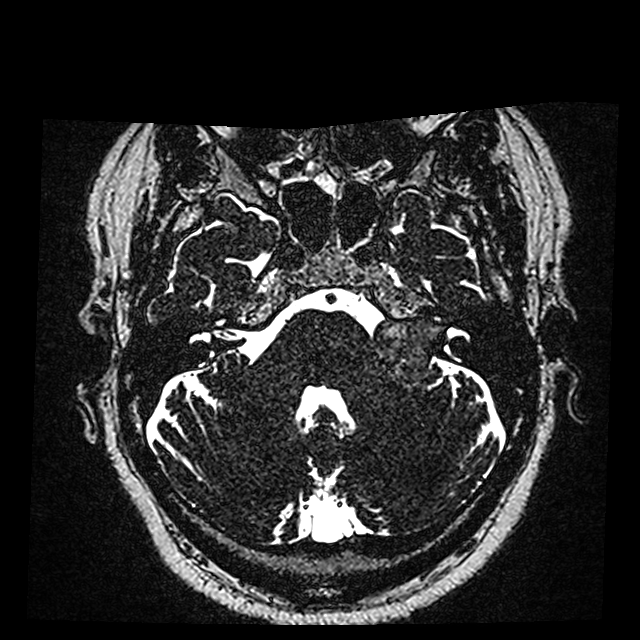
Routine MRI of the internal auditory meatuses and cerebellopontine angles, axial plane, 1.5 T, male patient. The patient's left is on the viewer's right.
High-resolution T2-weighted (SPACE) image, slice 39/72 from the bottom; slice spacing 0.6 mm.
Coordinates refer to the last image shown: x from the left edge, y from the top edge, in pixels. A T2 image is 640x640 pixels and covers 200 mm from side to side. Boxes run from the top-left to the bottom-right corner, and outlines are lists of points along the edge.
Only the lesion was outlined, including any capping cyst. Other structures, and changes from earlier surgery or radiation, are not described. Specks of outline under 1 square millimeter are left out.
On the patient's left side there is a vestibular schwannoma: box {"x1": 371, "y1": 318, "x2": 447, "y2": 388}. On this slice it is 25 mm along its longest axis and 25 mm across. Its signal is lower than that of CSF on this sequence.
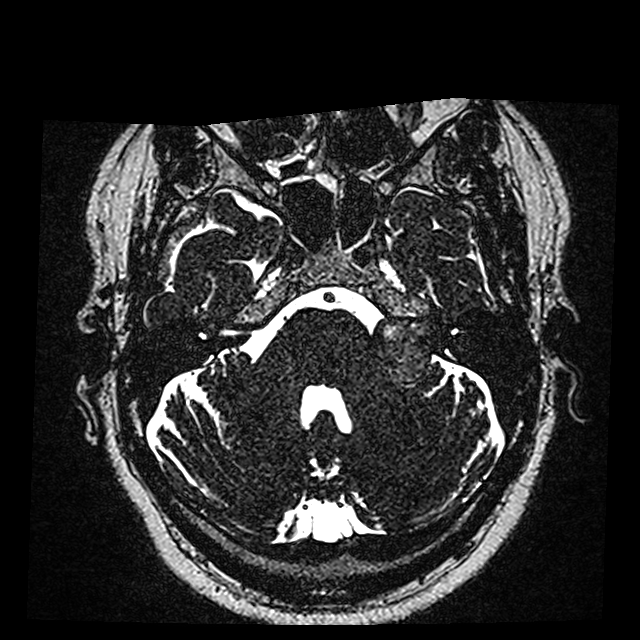
Slice 41 of 72.
Schwannoma, box {"x1": 371, "y1": 315, "x2": 433, "y2": 381}. On this slice it is 23 mm along its longest axis and 22 mm across.
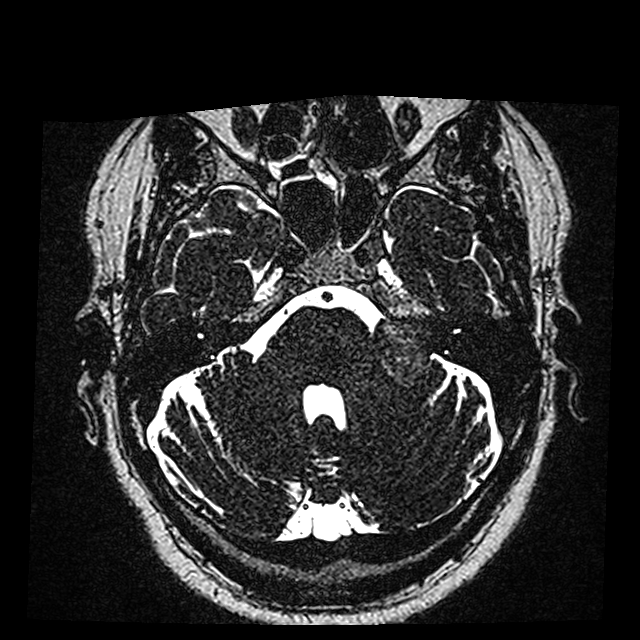
Slice 43 of 72.
Schwannoma, box {"x1": 374, "y1": 317, "x2": 431, "y2": 386}. On this slice it is 24 mm along its longest axis and 19 mm across. It is darker than the cerebrospinal fluid.
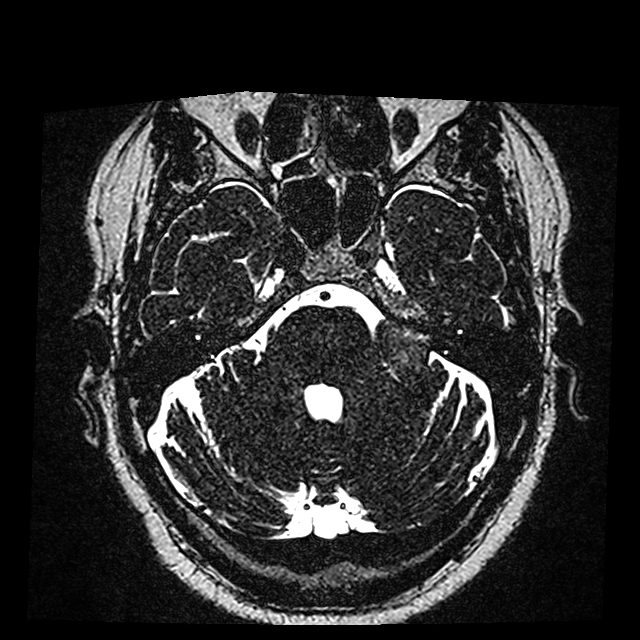
Slice 45 of 72.
Schwannoma, box {"x1": 377, "y1": 319, "x2": 432, "y2": 386}. On this slice it is 22 mm along its longest axis and 18 mm across. It is darker than the cerebrospinal fluid.
The tumor is at its widest on slice 39: 25 x 25 mm. Over all slices it is 19 mm tall, with a volume of 3.8 cm³.